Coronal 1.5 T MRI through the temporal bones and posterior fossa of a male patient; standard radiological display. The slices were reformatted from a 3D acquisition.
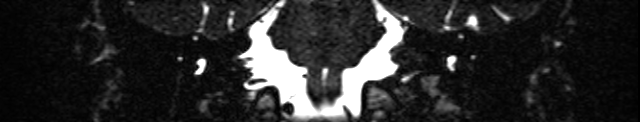
Slice 49 of 88, thin-slice T2-weighted (0.6 mm spacing, numbered from anterior to posterior).
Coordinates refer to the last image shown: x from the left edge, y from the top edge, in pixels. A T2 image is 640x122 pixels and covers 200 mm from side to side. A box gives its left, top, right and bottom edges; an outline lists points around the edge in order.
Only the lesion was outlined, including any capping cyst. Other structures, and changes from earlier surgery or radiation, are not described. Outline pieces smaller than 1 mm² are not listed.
Left vestibular schwannoma: box x1=391, y1=44, x2=428, y2=65. Longest in-plane diameter 12 mm, perpendicular width 7.1 mm. Its signal is lower than that of CSF on this sequence.
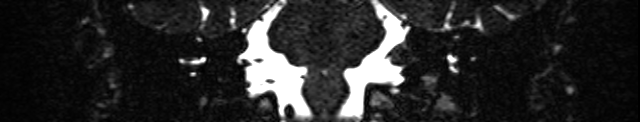
Slice 51 of 88.
Schwannoma, box x1=391, y1=44, x2=422, y2=66. Longest in-plane diameter 10 mm, perpendicular width 7.9 mm.
These levels pass through the middle part of a left vestibular schwannoma that spans 9 mm from front to back.